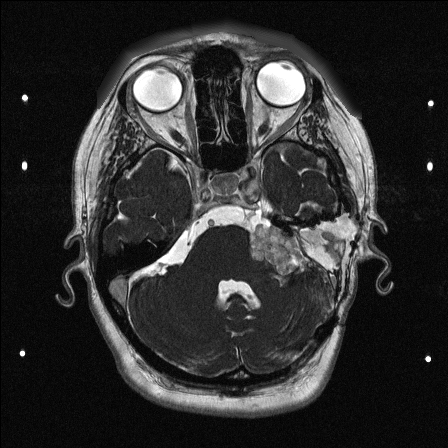
MRI through the posterior fossa, axial plane, 1.5 T. 54-year-old female patient; planning study for stereotactic radiosurgery. Anterior is up and the patient's left is on the viewer's right.
Thin-slice T2-weighted CISS image, slice 32/80 from the bottom; slice spacing 1.5 mm.
FINDINGS:
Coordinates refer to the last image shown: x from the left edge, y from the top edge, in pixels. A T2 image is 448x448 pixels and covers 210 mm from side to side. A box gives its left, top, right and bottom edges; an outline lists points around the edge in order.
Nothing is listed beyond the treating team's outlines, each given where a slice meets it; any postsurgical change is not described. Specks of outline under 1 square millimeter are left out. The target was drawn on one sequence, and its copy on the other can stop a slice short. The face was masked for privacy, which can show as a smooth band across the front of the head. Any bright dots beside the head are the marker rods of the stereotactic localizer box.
There is a left-sided vestibular schwannoma (acoustic neuroma), outline (296 270), (285 275), (281 275), (263 262), (251 258), (249 244), (256 225), (263 224), (266 228), (276 227), (288 238), (298 237), (302 254), (301 261). On this slice it is 28 mm along its longest axis and 23 mm across. Compared with the bright fluid it appears gray.
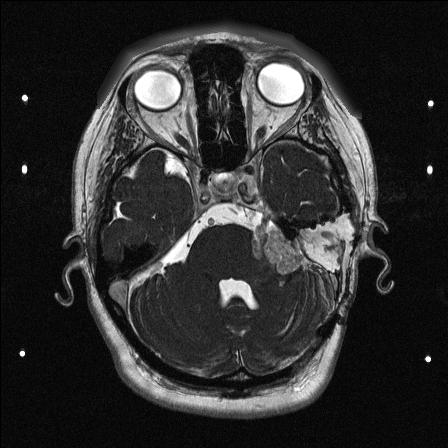
Thin-slice T2-weighted CISS, one slice higher (33/80).
Schwannoma, outline (302 262), (294 271), (281 274), (269 263), (256 255), (254 244), (264 231), (267 228), (268 229), (276 228), (282 230), (288 239), (297 238), (299 239), (303 255). On this slice it is 24 mm along its longest axis and 20 mm across.
Summary:
These levels pass through the upper part of the tumor, which is 20 mm tall in all.